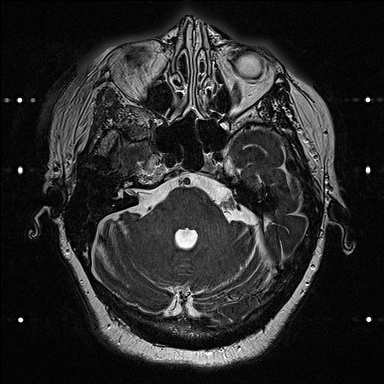
Stereotactic planning MRI (1.5 T), axial, 72-year-old female patient. Standard radiological display.
High-resolution T2-weighted, slice 23 of 40 (counted upward, 1.5 mm apart).
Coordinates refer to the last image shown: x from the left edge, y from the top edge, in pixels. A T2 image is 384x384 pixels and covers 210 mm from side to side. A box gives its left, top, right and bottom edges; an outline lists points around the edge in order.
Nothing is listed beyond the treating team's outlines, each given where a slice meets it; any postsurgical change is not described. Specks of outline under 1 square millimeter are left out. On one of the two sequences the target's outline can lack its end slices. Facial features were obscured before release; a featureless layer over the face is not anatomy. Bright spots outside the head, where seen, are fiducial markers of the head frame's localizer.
On the patient's left side there is a vestibular schwannoma: box (x1=221 y1=195 x2=235 y2=209). Longest in-plane diameter 8.2 mm, perpendicular width 8.1 mm.
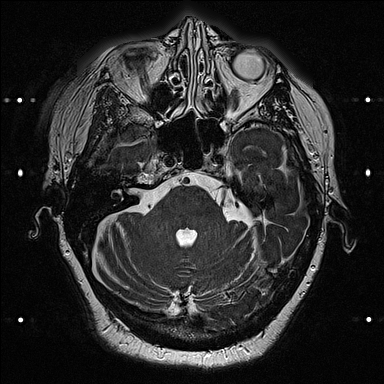
Next slice up, high-resolution T2-weighted (24 of 40).
Schwannoma, box (x1=229 y1=199 x2=232 y2=202). Longest in-plane diameter 2 mm, perpendicular width 1.7 mm.
These levels pass through the upper part of a left vestibular schwannoma that spans 12 mm from bottom to top.